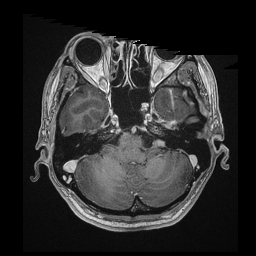
Axial MRI of the internal auditory canals at 1.5 T in a woman, from routine clinical care. The patient's right is on the left of the image.
Slice 36 of 116, post-gadolinium T1-weighted (1.5 mm spacing, numbered from below).
FINDINGS:
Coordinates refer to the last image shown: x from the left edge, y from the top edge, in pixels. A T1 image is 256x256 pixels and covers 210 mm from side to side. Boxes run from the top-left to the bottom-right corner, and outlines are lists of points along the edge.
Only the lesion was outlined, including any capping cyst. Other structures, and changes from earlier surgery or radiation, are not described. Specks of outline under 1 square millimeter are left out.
Vestibular schwannoma on the left, box {"x1": 152, "y1": 139, "x2": 165, "y2": 147}. It measures 11 x 7.3 mm on this slice (longest diameter and the width at right angles to it). This slice clips the lower edge of the tumor.
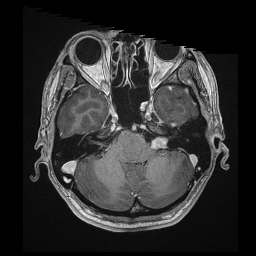
Slice 37 of 116, 1.5 mm higher.
The tumor on this image: box {"x1": 151, "y1": 137, "x2": 168, "y2": 150}. It measures 16 x 14 mm on this slice (longest diameter and the width at right angles to it). It is bright after contrast.
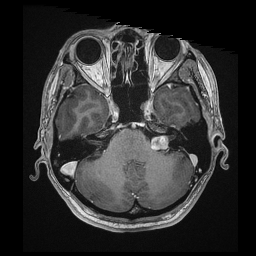
Slice 38 of 116, 1.5 mm higher.
The tumor on this image: box {"x1": 151, "y1": 135, "x2": 168, "y2": 150}. It measures 17 x 14 mm on this slice (longest diameter and the width at right angles to it). It is bright after contrast.
Summary:
These levels pass through the lower part of a left vestibular schwannoma that spans 10 mm from bottom to top.